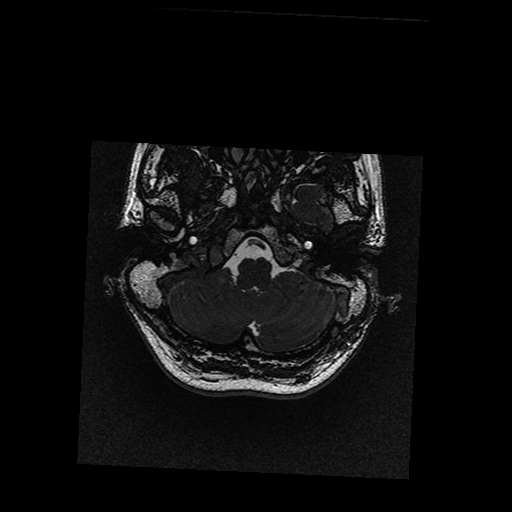
Axial MRI of the internal auditory canals at 1.5 T in a man, from routine clinical care. The patient's right is on the left of the image.
High-resolution T2-weighted (FIESTA), slice 68 of 144 (counted upward, 0.4 mm apart).
FINDINGS:
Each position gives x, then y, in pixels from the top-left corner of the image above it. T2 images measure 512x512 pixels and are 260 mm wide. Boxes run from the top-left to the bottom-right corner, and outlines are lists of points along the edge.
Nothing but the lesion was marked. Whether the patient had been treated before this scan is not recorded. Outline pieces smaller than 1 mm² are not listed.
Right vestibular schwannoma: box {"x1": 219, "y1": 269, "x2": 231, "y2": 281}. Longest in-plane diameter 6.7 mm, perpendicular width 6 mm. Its signal is lower than that of CSF on this sequence. The tumor's outline begins on this slice and continues upward.
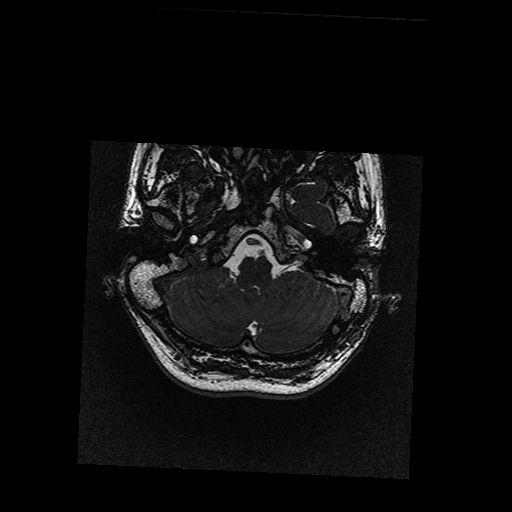
Slice 71 of 144, 1.2 mm higher.
Schwannoma, box {"x1": 206, "y1": 267, "x2": 229, "y2": 285}. Longest in-plane diameter 12 mm, perpendicular width 9.2 mm.
Summary:
These levels pass through the lower part of the tumor, which is 24 mm tall in all.